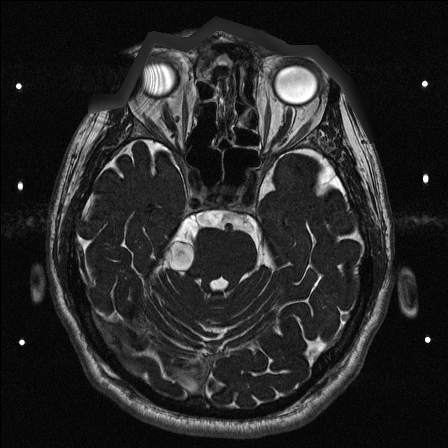
Axial MRI of the head at 1.5 T in a 70-year-old man, acquired for Gamma Knife radiosurgery planning. The patient's right is on the left of the image.
Heavily T2-weighted 3D CISS image, slice 36/80 from the bottom; slice spacing 1.5 mm.
Findings:
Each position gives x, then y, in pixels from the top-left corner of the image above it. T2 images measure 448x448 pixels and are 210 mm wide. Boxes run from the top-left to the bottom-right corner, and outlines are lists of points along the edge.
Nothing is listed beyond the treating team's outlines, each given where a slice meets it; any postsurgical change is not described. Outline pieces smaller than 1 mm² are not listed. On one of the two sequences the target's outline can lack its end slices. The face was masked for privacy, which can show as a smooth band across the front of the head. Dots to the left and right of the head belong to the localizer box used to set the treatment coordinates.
Vestibular schwannoma (acoustic neuroma) on the right, box [163, 241, 195, 270]. On this slice it is 16 mm along its longest axis and 14 mm across.
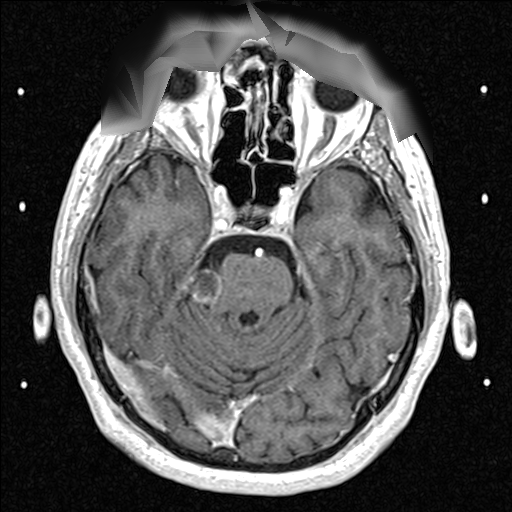
The matching T1-weighted with contrast slice (42 of 120).
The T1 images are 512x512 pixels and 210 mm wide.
The tumor on this image: box [185, 270, 222, 302]. On this slice it is 16 mm along its longest axis and 14 mm across. Enhancement is heterogeneous, with some poorly enhancing parts.
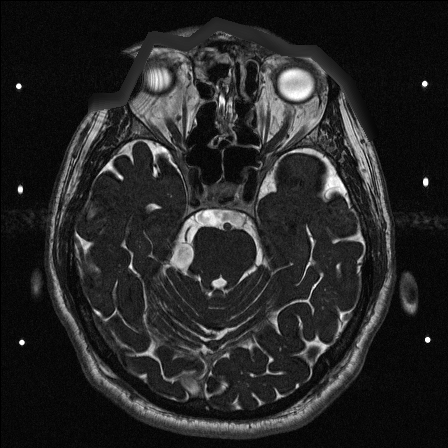
Next slice up, heavily T2-weighted 3D CISS (37 of 80).
The tumor on this image: box [166, 243, 195, 269]. On this slice it is 14 mm along its longest axis and 12 mm across.
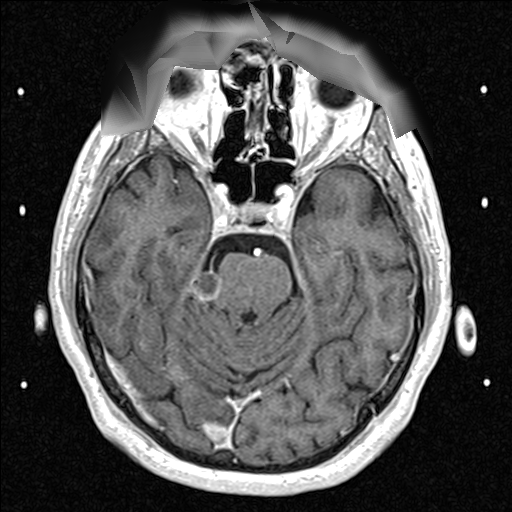
The matching T1-weighted with contrast slice (43 of 120).
The tumor on this image: box [189, 272, 221, 301]. On this slice it is 14 mm along its longest axis and 12 mm across. A large part of the lesion stays dark after contrast.
IMPRESSION:
These levels pass through the upper part of a right vestibular schwannoma (acoustic neuroma) that spans 28 mm from bottom to top.